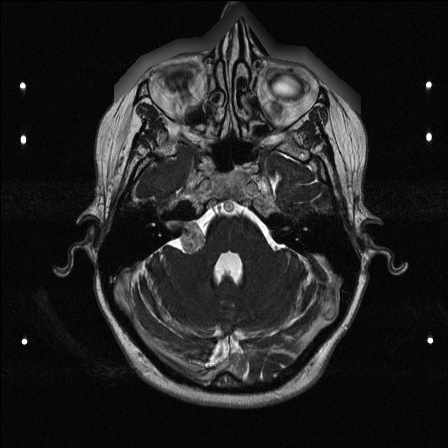
MRI through the posterior fossa, axial plane, 1.5 T. 57-year-old woman; planning study for stereotactic radiosurgery. Anterior is up and the patient's left is on the viewer's right.
Thin-slice T2-weighted CISS, slice 31 of 80 (counted upward, 1.5 mm apart).
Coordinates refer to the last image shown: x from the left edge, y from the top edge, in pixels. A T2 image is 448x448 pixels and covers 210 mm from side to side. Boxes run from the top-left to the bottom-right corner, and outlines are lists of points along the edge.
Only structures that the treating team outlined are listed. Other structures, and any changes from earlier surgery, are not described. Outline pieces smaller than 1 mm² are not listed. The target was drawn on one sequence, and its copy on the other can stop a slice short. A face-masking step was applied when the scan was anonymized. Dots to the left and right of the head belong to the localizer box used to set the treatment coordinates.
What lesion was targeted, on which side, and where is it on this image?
On the patient's right side there is a vestibular schwannoma: box x1=174, y1=220, x2=205, y2=254. It measures 17 x 13 mm on this slice (longest diameter and the width at right angles to it). It is darker than the cerebrospinal fluid.
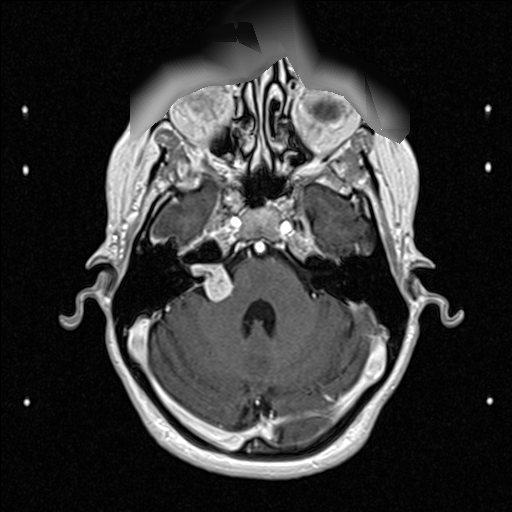
Nearly the same level, post-gadolinium T1-weighted, slice 37/120.
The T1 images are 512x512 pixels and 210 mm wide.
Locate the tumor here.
The tumor on this image: box x1=191, y1=264, x2=233, y2=302. It measures 20 x 14 mm on this slice (longest diameter and the width at right angles to it). It is bright after contrast.
The tumor is at its widest on T1 slice 37: 20 x 14 mm. Over all slices it is 12 mm tall, with a volume of 1.3 cm³.